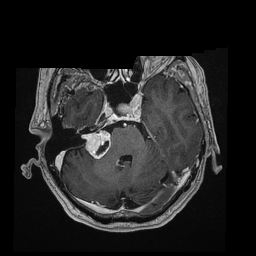
Routine MRI of the internal auditory meatuses and cerebellopontine angles, axial plane, 1.5 T, female patient. The patient's left is on the viewer's right.
Post-gadolinium T1-weighted, slice 36 of 116 (counted upward, 1.5 mm apart).
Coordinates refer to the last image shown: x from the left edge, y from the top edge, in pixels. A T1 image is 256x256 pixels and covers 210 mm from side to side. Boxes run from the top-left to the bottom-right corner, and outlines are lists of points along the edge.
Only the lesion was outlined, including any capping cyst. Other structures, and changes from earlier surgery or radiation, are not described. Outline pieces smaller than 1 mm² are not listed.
Right vestibular schwannoma (acoustic neuroma): outline (x=106, y=131), (x=87, y=133), (x=87, y=134), (x=83, y=134), (x=81, y=136), (x=81, y=138), (x=85, y=139), (x=86, y=151), (x=89, y=152), (x=89, y=154), (x=94, y=159), (x=101, y=159), (x=108, y=153), (x=108, y=151), (x=111, y=148), (x=112, y=136). It measures 26 x 25 mm on this slice (longest diameter and the width at right angles to it). The enhancement is patchy, and part of the lesion stays darker.
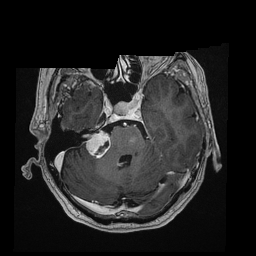
Slice 37 of 116, 1.5 mm higher.
Tumor: outline (x=102, y=130), (x=99, y=131), (x=99, y=133), (x=95, y=134), (x=83, y=134), (x=83, y=137), (x=87, y=138), (x=86, y=150), (x=94, y=159), (x=99, y=159), (x=103, y=157), (x=111, y=146), (x=110, y=137), (x=106, y=132). It measures 25 x 24 mm on this slice (longest diameter and the width at right angles to it). The enhancement is patchy, and part of the lesion stays darker.
The tumor is at its widest on slice 36: 26 x 25 mm. Over all slices it is 21 mm tall, with a volume of 5.2 cm³.